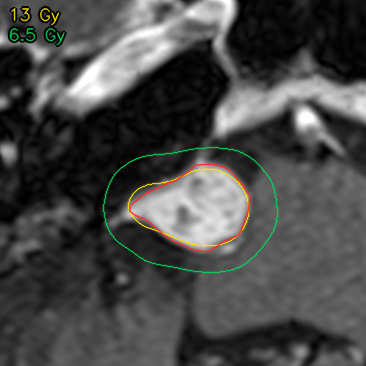
Gamma Knife treatment plan for a 43-year-old man, shown on enlarged axial MRI (50 mm across). The patient's right is on the left of the image.
Contrast-enhanced T1-weighted, lower part of the target.
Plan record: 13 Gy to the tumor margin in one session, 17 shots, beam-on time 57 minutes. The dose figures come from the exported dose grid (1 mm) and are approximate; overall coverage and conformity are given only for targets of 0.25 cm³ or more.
Red: the target, a right acoustic neuroma (vestibular schwannoma). Yellow: the 13 Gy prescription isodose line. Green: the 6.5 Gy line, half the prescription. The prescription line covers about 93% of the target on this slice.
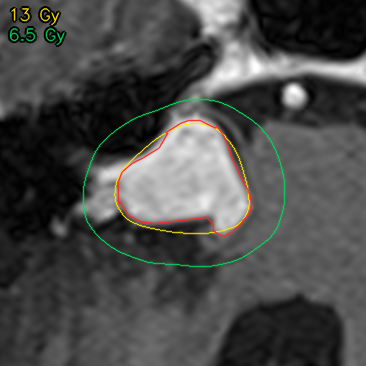
Level of the largest cross-section, contrast-enhanced T1-weighted.
The prescription line covers about 98% of the target on this slice.
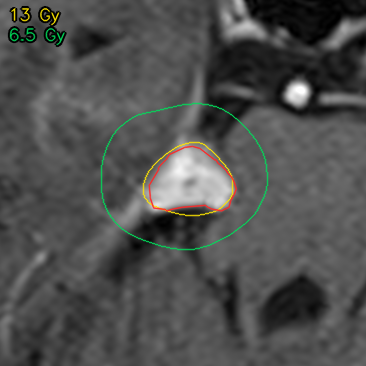
Contrast-enhanced T1-weighted, upper part of the target.
The prescription line covers about 98% of the target on this slice.
The 13 Gy line is the 51% isodose (maximum about 26 Gy). It encloses 3.1 cm³ and covers about 94% of the 2.8 cm³ target, with selectivity near 0.85, a Paddick index near 0.80 and a gradient index near 2.9.